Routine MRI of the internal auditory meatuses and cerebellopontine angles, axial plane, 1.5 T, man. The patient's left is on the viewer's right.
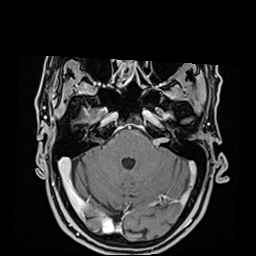
Contrast-enhanced T1-weighted, slice 29 of 64 (counted upward, 0.8 mm apart).
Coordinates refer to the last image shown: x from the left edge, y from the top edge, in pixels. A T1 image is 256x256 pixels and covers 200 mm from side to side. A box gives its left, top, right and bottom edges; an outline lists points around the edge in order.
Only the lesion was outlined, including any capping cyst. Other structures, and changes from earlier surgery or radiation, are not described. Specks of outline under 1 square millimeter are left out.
Vestibular schwannoma on the left, outline [169, 139], [166, 137], [156, 138], [153, 140], [153, 144], [155, 146], [158, 146], [160, 143], [168, 142]. On this slice it is 13 mm along its longest axis and 6.3 mm across. It enhances strongly and fairly evenly.
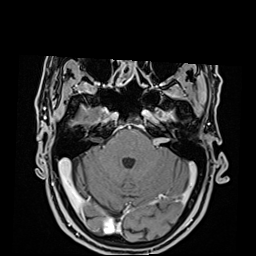
0.8 mm higher: slice 30/64.
Schwannoma, outline [153, 144], [155, 146], [158, 146], [159, 144], [169, 142], [171, 139], [170, 138], [165, 138], [165, 137], [158, 137], [158, 138], [153, 139]. On this slice it is 14 mm along its longest axis and 6.7 mm across. It enhances strongly and fairly evenly.
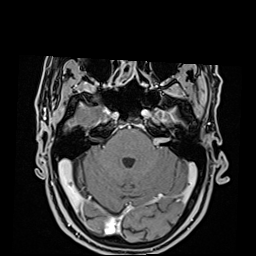
0.8 mm higher: slice 31/64.
Schwannoma, outline [171, 138], [170, 137], [169, 138], [155, 138], [155, 139], [153, 139], [153, 144], [158, 145], [159, 143], [168, 143], [171, 140]. On this slice it is 15 mm along its longest axis and 6.8 mm across. The lesion enhances.
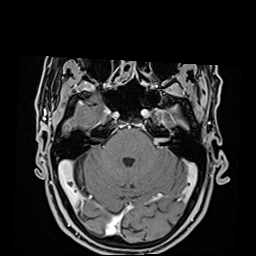
0.8 mm higher: slice 32/64.
Schwannoma, outline [153, 142], [155, 145], [158, 145], [158, 143], [163, 143], [163, 142], [169, 141], [169, 138], [167, 138], [167, 137], [154, 138]. On this slice it is 13 mm along its longest axis and 5.9 mm across. It enhances strongly and fairly evenly.
The tumor is at its widest on slice 31: 15 x 6.8 mm. Over all slices it is 7.2 mm tall, with a volume of 0.31 cm³.